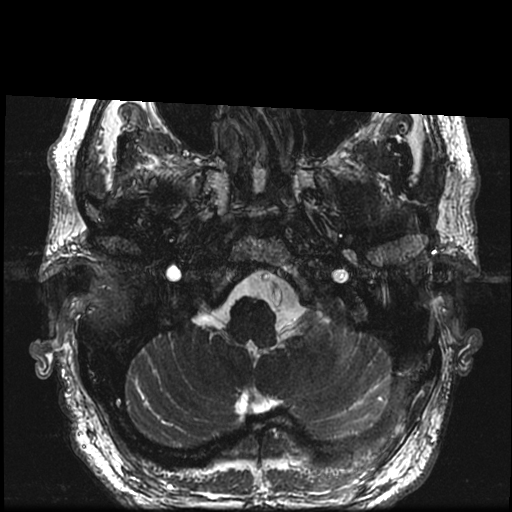
Routine MRI of the internal auditory meatuses and cerebellopontine angles, axial plane, 3 T, male patient. The patient's left is on the viewer's right.
High-resolution T2-weighted (FIESTA), slice 12 of 72 (counted upward, 0.5 mm apart).
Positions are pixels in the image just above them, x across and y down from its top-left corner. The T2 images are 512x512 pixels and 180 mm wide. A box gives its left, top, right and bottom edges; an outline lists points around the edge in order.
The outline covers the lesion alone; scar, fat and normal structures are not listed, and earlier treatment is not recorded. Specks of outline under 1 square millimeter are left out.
There is a left-sided vestibular schwannoma, box {"left": 296, "top": 314, "right": 329, "bottom": 353}. It measures 15 x 14 mm on this slice (longest diameter and the width at right angles to it). Its signal is lower than that of CSF on this sequence. The tumor's outline begins on this slice and continues upward.
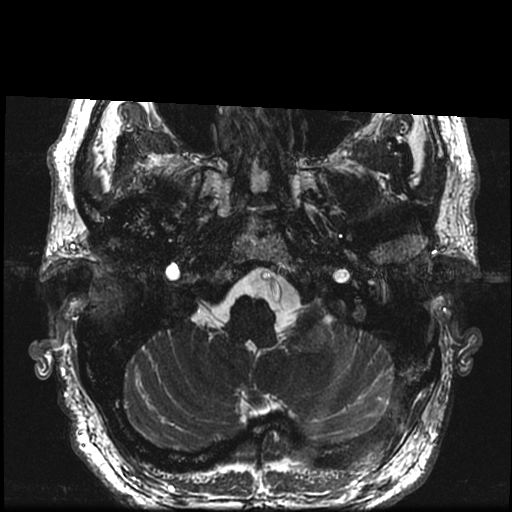
Slice 14 of 72.
The tumor on this image: box {"left": 287, "top": 305, "right": 332, "bottom": 355}. It measures 19 x 16 mm on this slice (longest diameter and the width at right angles to it).
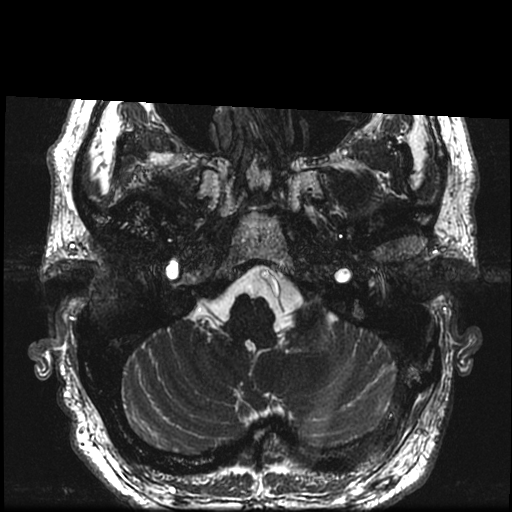
Slice 16 of 72.
The tumor on this image: box {"left": 286, "top": 301, "right": 331, "bottom": 353}. It measures 19 x 15 mm on this slice (longest diameter and the width at right angles to it). It is darker than the cerebrospinal fluid.
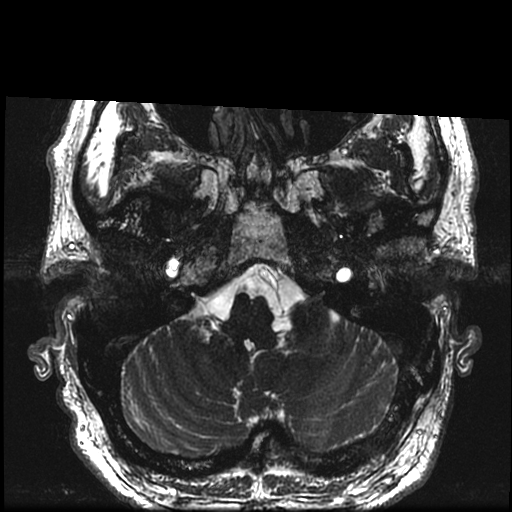
Slice 18 of 72.
The tumor on this image: box {"left": 289, "top": 295, "right": 332, "bottom": 356}. It measures 22 x 18 mm on this slice (longest diameter and the width at right angles to it). Compared with the bright fluid it appears gray.
These levels pass through the lower part of the tumor, which is 28 mm tall in all.